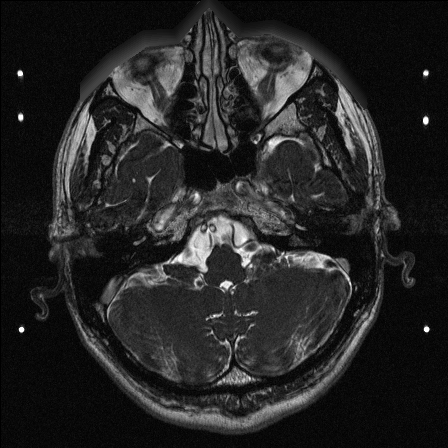
MRI through the posterior fossa, axial plane, 1.5 T. 55-year-old man; planning study for stereotactic radiosurgery. Anterior is up and the patient's left is on the viewer's right.
High-resolution T2-weighted (CISS), slice 33 of 80 (counted upward, 1.5 mm apart).
Findings:
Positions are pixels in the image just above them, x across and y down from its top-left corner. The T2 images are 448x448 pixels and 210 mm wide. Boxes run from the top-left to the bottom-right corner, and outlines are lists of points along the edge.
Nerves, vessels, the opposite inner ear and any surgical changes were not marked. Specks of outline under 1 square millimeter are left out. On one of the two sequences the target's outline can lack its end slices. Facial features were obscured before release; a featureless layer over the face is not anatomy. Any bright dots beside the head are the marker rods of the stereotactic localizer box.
Cochlea on the right, box {"x1": 138, "y1": 236, "x2": 142, "y2": 239}.
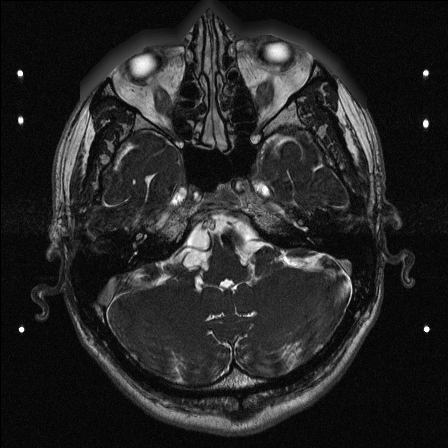
High-resolution T2-weighted (CISS), one slice higher (34/80).
On the patient's right side there is a vestibular schwannoma: outline (185 256), (182 258), (180 264), (172 264), (169 262), (166 256), (166 251), (169 250), (172 251), (172 253), (175 253), (180 249), (182 251), (183 253), (185 254). Longest in-plane diameter 9.1 mm, perpendicular width 7 mm. Compared with the bright fluid it appears gray.
Cochlea on the right, 2 parts, box {"x1": 136, "y1": 233, "x2": 143, "y2": 240}; box {"x1": 143, "y1": 234, "x2": 147, "y2": 240}.
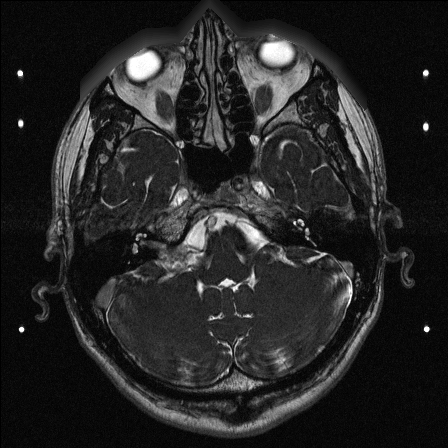
High-resolution T2-weighted (CISS), one slice higher (35/80).
Tumor: outline (192 258), (187 261), (185 268), (183 269), (170 269), (164 265), (158 257), (158 252), (155 248), (157 247), (156 245), (164 244), (164 247), (173 248), (176 244), (182 244), (185 246), (188 250), (189 250). Longest in-plane diameter 18 mm, perpendicular width 13 mm.
Cochlea on the right, box {"x1": 135, "y1": 233, "x2": 147, "y2": 241}.
Impression:
These levels pass through the lower part of the tumor, which is 16 mm tall in all.
At their closest over all slices, the outlines of the tumor and the cochlea are 3.7 mm apart.